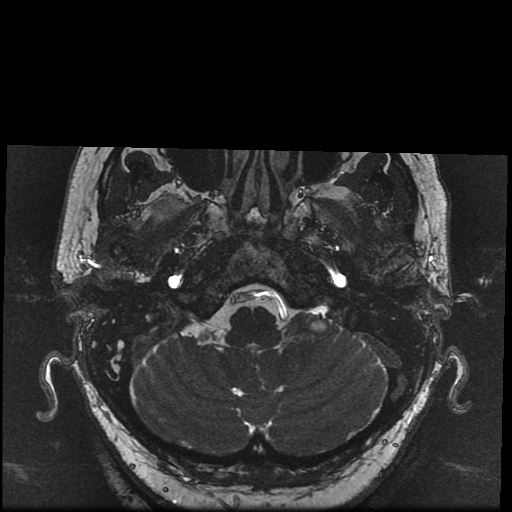
Routine MRI of the internal auditory meatuses and cerebellopontine angles, axial plane, 1.5 T, female patient. The patient's left is on the viewer's right.
High-resolution T2-weighted (FIESTA), slice 9 of 64 (counted upward, 0.5 mm apart).
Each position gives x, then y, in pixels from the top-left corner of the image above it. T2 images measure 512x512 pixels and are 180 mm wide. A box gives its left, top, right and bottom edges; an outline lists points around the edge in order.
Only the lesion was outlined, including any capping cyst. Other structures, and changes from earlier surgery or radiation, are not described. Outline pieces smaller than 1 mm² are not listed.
There is a left-sided vestibular schwannoma (acoustic neuroma), box [308, 316, 331, 333]. Longest in-plane diameter 8.2 mm, perpendicular width 6.1 mm. Its signal is lower than that of CSF on this sequence.
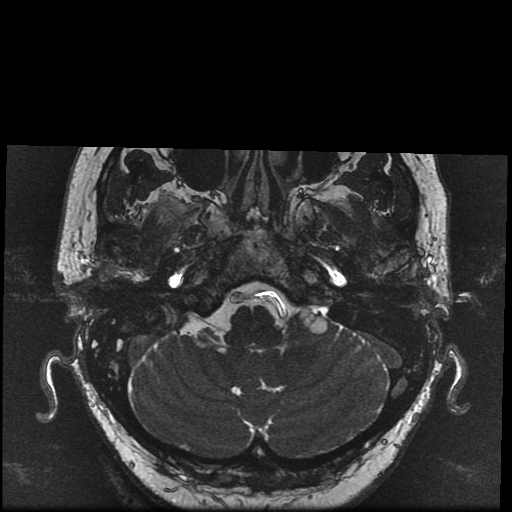
Slice 11 of 64.
Tumor: box [294, 309, 331, 334]. Longest in-plane diameter 14 mm, perpendicular width 8.5 mm. Compared with the bright fluid it appears gray.
These levels pass through the lower part of a left vestibular schwannoma (acoustic neuroma) that spans 23 mm from bottom to top.